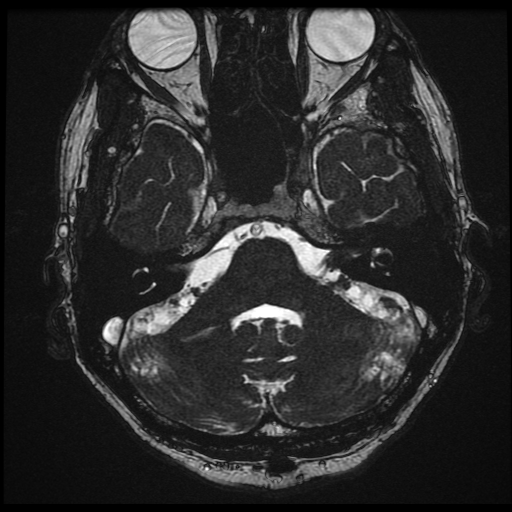
Routine clinical MRI of the inner ear region (axial, 1.5 T), man; right side of the patient on the left. The slices are somewhat oblique; heights and depths follow the stack.
Heavily T2-weighted 3D FIESTA image, slice 39/68 from the bottom; slice spacing 0.5 mm.
FINDINGS:
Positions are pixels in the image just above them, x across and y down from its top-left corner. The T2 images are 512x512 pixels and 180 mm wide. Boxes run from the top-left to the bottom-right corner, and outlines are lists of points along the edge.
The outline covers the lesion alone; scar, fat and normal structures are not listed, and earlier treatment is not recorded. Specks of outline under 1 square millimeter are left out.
Vestibular schwannoma on the left, outline (x=352, y=249), (x=342, y=247), (x=342, y=248), (x=336, y=249), (x=334, y=251), (x=331, y=251), (x=328, y=254), (x=328, y=258), (x=327, y=258), (x=327, y=263), (x=329, y=264), (x=329, y=267), (x=340, y=268), (x=341, y=266), (x=348, y=263), (x=349, y=261), (x=352, y=261), (x=352, y=255), (x=353, y=255). It measures 10 x 7.3 mm on this slice (longest diameter and the width at right angles to it). Compared with the bright fluid it appears gray.
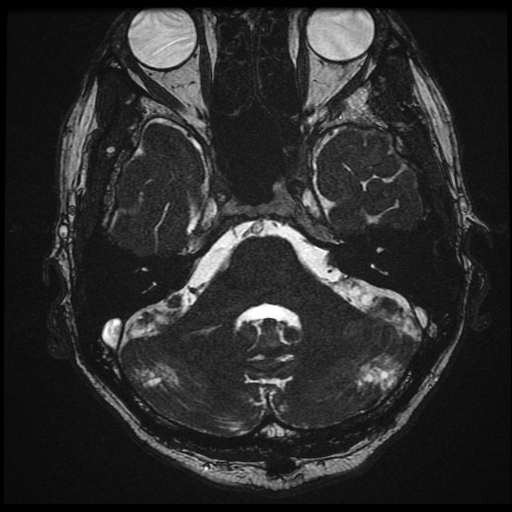
1 mm higher: slice 41/68.
The tumor on this image: box x1=329, y1=251, x2=340, y2=268. It measures 6.4 x 4.3 mm on this slice (longest diameter and the width at right angles to it).
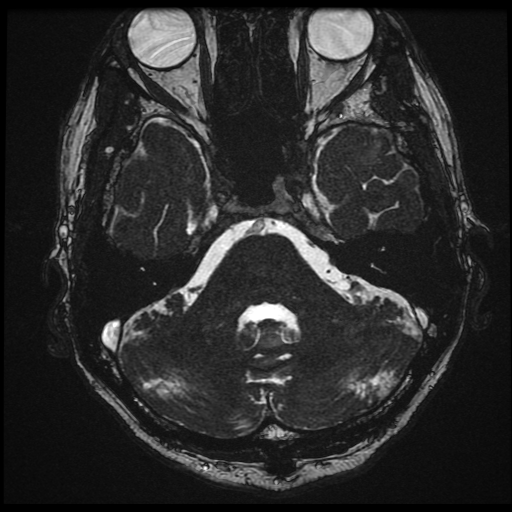
1 mm higher: slice 43/68.
The tumor on this image: box x1=330, y1=259, x2=335, y2=266. It measures 3 x 2 mm on this slice (longest diameter and the width at right angles to it). This slice clips the upper edge of the tumor.
Summary:
These levels pass through the upper part of the tumor, which is 6 mm tall in all.